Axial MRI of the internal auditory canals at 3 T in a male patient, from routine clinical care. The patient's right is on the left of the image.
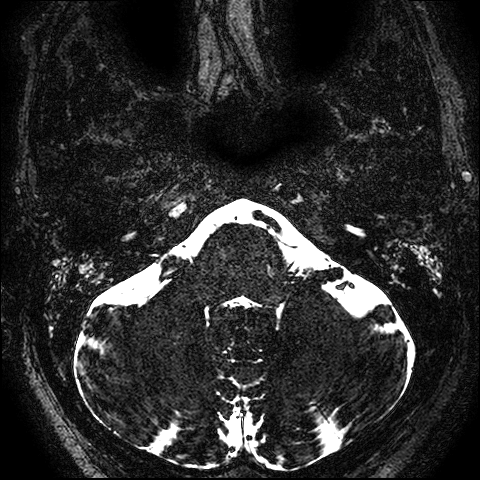
Slice 13 of 45, high-resolution T2-weighted (DRIVE) (0.4 mm spacing, numbered from below).
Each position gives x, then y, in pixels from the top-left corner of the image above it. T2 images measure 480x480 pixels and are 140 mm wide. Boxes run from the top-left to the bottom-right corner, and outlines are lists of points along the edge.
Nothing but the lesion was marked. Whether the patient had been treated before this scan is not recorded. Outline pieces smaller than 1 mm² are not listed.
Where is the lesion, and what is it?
On the patient's right side there is a vestibular schwannoma: box x1=162, y1=256, x2=176, y2=270. On this slice it is 5.3 mm along its longest axis and 3.3 mm across.
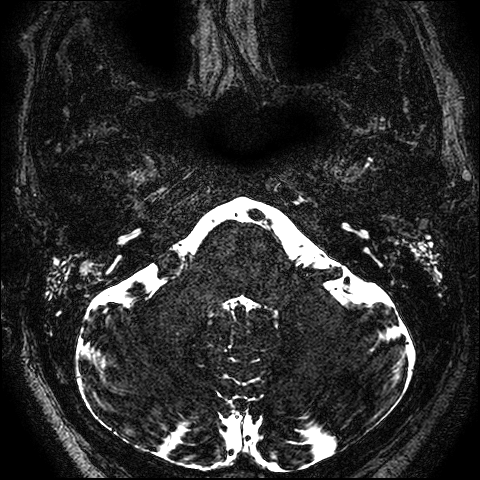
Slice 16 of 45.
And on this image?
Schwannoma, outline (x=175, y=251), (x=168, y=250), (x=158, y=259), (x=157, y=264), (x=158, y=264), (x=158, y=268), (x=159, y=268), (x=159, y=277), (x=160, y=278), (x=168, y=278), (x=168, y=277), (x=176, y=276), (x=178, y=274), (x=181, y=262), (x=179, y=260), (x=179, y=255). On this slice it is 9 mm along its longest axis and 7.2 mm across. Its signal is lower than that of CSF on this sequence.
These levels pass through the lower part of the tumor, which is 9.2 mm tall in all.